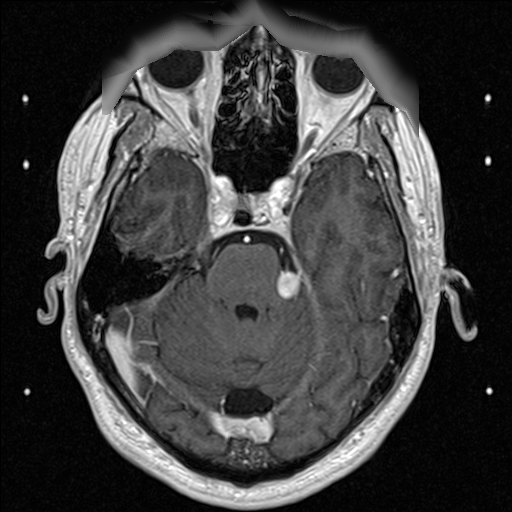
Axial MRI of the head at 1.5 T in a 55-year-old male patient, acquired for Gamma Knife radiosurgery planning. The patient's right is on the left of the image.
Post-gadolinium T1-weighted image, slice 36/120 from the bottom; slice spacing 1.5 mm.
Findings:
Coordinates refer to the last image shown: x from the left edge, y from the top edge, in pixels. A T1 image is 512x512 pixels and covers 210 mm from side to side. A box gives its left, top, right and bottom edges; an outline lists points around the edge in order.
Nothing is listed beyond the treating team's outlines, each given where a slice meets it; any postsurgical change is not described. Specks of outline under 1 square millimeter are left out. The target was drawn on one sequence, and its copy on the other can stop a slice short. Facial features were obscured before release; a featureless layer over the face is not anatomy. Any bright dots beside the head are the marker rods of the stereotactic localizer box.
On the patient's left side there is a vestibular schwannoma: box {"x1": 277, "y1": 272, "x2": 300, "y2": 299}. It measures 11 x 9.4 mm on this slice (longest diameter and the width at right angles to it). The lesion enhances fairly homogeneously.
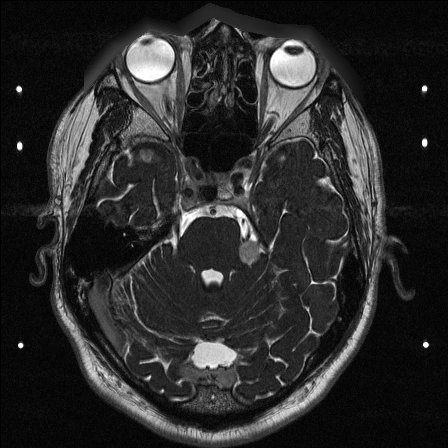
The matching CISS slice (33 of 80).
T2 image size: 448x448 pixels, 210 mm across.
The tumor on this image: box {"x1": 239, "y1": 240, "x2": 261, "y2": 264}. It measures 12 x 9.8 mm on this slice (longest diameter and the width at right angles to it). It is darker than the cerebrospinal fluid.
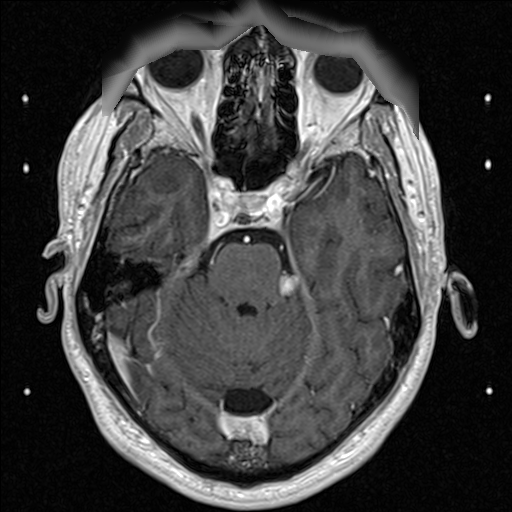
Next slice up, post-gadolinium T1-weighted (37 of 120).
The tumor on this image: box {"x1": 279, "y1": 276, "x2": 296, "y2": 293}. It measures 7.2 x 7.1 mm on this slice (longest diameter and the width at right angles to it). It is bright after contrast. The tumor's outline ends on this slice.
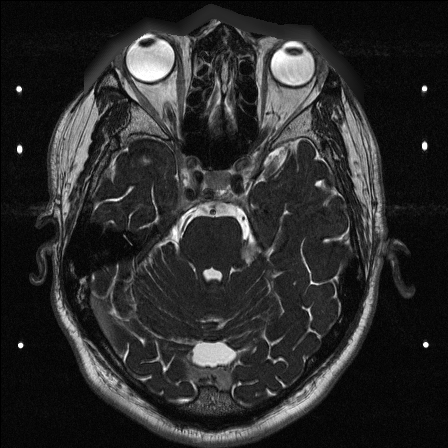
The matching CISS slice (34 of 80).
The tumor on this image: box {"x1": 241, "y1": 244, "x2": 257, "y2": 260}. It measures 7.9 x 7.7 mm on this slice (longest diameter and the width at right angles to it).
Impression:
These levels pass through the upper part of a left vestibular schwannoma that spans 20 mm from bottom to top.